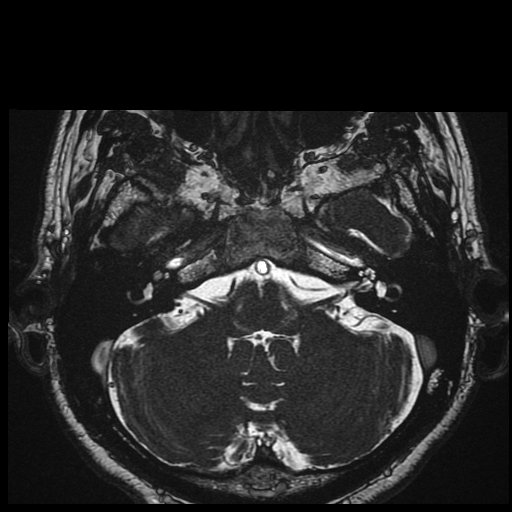
Routine MRI of the internal auditory meatuses and cerebellopontine angles, axial plane, 1.5 T, male patient. The patient's left is on the viewer's right.
High-resolution T2-weighted (FIESTA) image, slice 33/64 from the bottom; slice spacing 0.5 mm.
FINDINGS:
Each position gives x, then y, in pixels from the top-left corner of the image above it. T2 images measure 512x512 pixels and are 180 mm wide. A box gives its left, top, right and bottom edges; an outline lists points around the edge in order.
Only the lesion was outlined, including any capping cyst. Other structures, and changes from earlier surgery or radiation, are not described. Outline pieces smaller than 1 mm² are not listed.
On the patient's right side there is an acoustic neuroma (vestibular schwannoma): box x1=174, y1=289, x2=182, y2=297. Longest in-plane diameter 3.5 mm, perpendicular width 3.4 mm. The tumor's outline begins on this slice and continues upward.
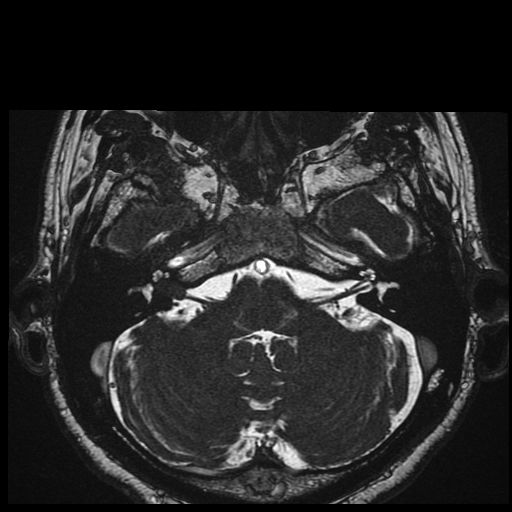
Slice 35 of 64.
The tumor on this image: outline (x=157, y=284), (x=157, y=290), (x=161, y=294), (x=167, y=295), (x=168, y=297), (x=177, y=298), (x=178, y=300), (x=185, y=300), (x=186, y=299), (x=186, y=290), (x=182, y=286), (x=180, y=286), (x=178, y=283), (x=175, y=283), (x=173, y=281), (x=169, y=281), (x=169, y=280), (x=161, y=279), (x=159, y=281), (x=159, y=283). Longest in-plane diameter 11 mm, perpendicular width 6.1 mm. Compared with the bright fluid it appears gray.
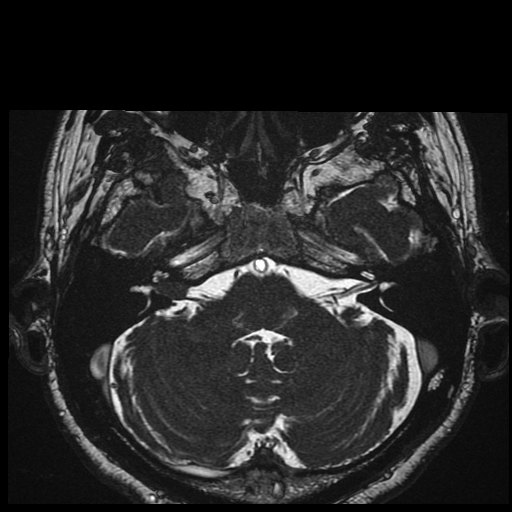
Slice 37 of 64.
The tumor on this image: outline (x=157, y=287), (x=159, y=292), (x=161, y=293), (x=161, y=295), (x=164, y=295), (x=167, y=298), (x=170, y=298), (x=170, y=299), (x=182, y=299), (x=188, y=293), (x=188, y=288), (x=184, y=285), (x=184, y=283), (x=166, y=282), (x=166, y=283), (x=161, y=283). Longest in-plane diameter 11 mm, perpendicular width 6.4 mm.
IMPRESSION:
These levels pass through the lower part of the tumor, which is 5.5 mm tall in all.